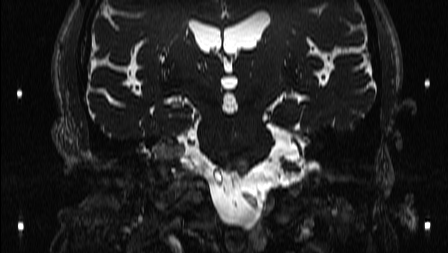
75-year-old male patient. Coronal views rebuilt from the axial 3D planning MRI (3 T), patient's right on the left.
Coronal view, heavily T2-weighted 3D CISS.
FINDINGS:
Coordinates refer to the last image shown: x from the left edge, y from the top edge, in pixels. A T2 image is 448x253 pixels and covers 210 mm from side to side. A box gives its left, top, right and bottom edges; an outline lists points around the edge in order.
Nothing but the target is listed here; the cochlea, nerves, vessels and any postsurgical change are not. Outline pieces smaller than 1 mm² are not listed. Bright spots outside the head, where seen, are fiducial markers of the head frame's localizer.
Right vestibular schwannoma: box x1=153, y1=142, x2=186, y2=161. It measures 15 mm from side to side and 8.9 mm from top to bottom in this plane. It is darker than the cerebrospinal fluid.
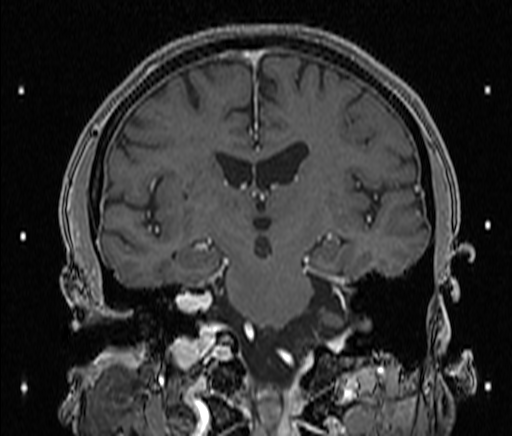
The same plane, contrast-enhanced T1-weighted.
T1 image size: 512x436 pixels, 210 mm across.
The tumor on this image: box x1=175, y1=292, x2=213, y2=313. It measures 16 mm from side to side and 8.6 mm from top to bottom in this plane. It is bright after contrast.
IMPRESSION:
From the outlines on all axial T1 slices, the tumor spans 16 mm from side to side, 9.1 mm from front to back and 9 mm from bottom to top; its volume is 0.60 cm³.